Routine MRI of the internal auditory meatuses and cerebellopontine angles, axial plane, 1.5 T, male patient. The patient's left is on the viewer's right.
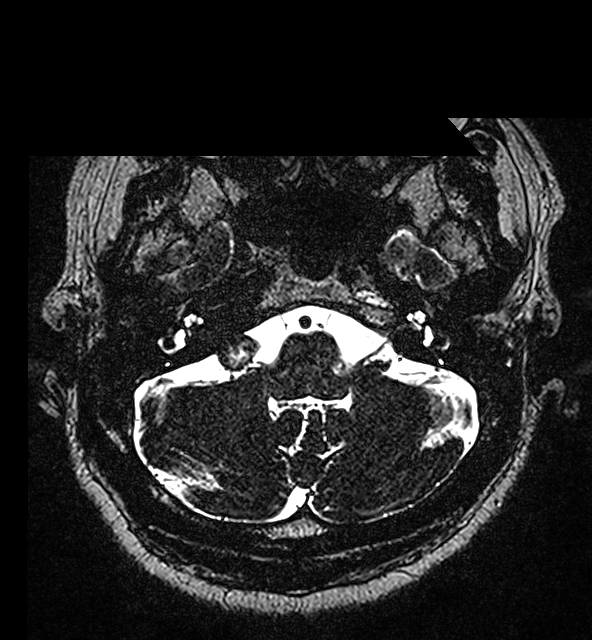
Slice 37 of 72, high-resolution T2-weighted (SPACE) (0.6 mm spacing, numbered from below).
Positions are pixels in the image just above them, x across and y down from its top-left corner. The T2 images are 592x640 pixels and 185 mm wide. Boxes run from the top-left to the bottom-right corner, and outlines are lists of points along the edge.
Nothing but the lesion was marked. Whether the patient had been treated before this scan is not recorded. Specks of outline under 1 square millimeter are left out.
Right acoustic neuroma (vestibular schwannoma): outline [192,325], [194,339], [210,344], [215,349], [221,366], [226,370], [243,370], [257,357], [260,351], [257,343], [249,336], [215,332], [212,329]. It measures 23 x 12 mm on this slice (longest diameter and the width at right angles to it). It is darker than the cerebrospinal fluid.
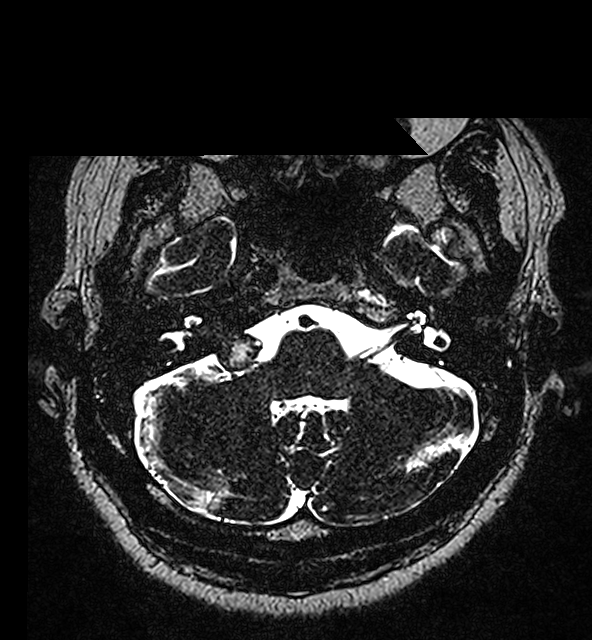
Slice 39 of 72, 1.2 mm higher.
Tumor: outline [199,328], [199,335], [211,344], [220,365], [232,373], [249,368], [260,357], [263,345], [259,339], [249,333], [238,333], [227,329], [209,330], [207,328]. It measures 21 x 14 mm on this slice (longest diameter and the width at right angles to it). It is darker than the cerebrospinal fluid.
These levels pass through the lower part of the tumor, which is 13 mm tall in all.